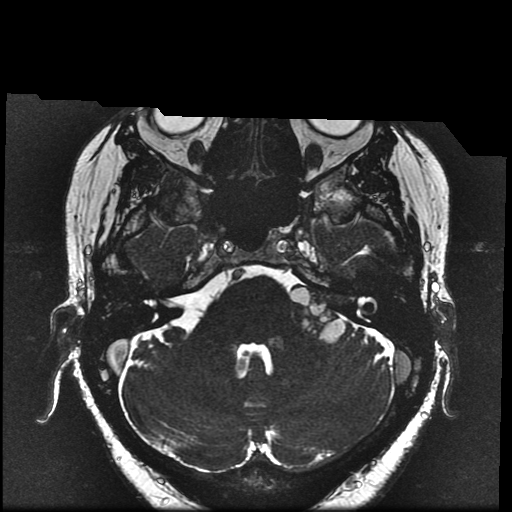
Routine clinical MRI of the inner ear region (axial, 1.5 T), woman; right side of the patient on the left.
Slice 31 of 64, heavily T2-weighted 3D FIESTA (0.5 mm spacing, numbered from below).
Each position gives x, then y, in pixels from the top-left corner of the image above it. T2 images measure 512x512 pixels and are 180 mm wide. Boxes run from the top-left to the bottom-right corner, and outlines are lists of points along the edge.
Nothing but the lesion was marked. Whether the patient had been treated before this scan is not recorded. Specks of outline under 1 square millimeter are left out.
Left vestibular schwannoma: box (x1=290 y1=285 x2=351 y2=347). Longest in-plane diameter 27 mm, perpendicular width 21 mm.
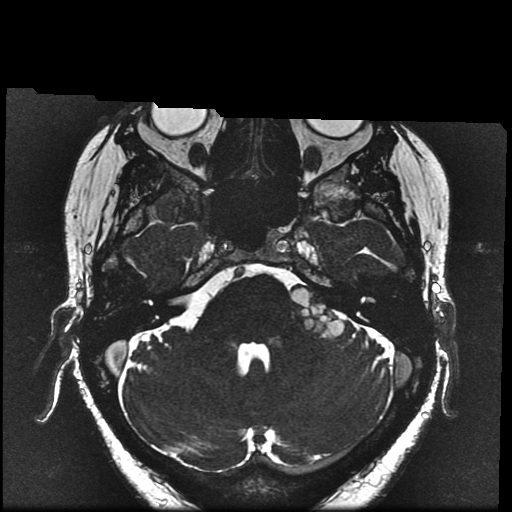
Slice 33 of 64, 1 mm higher.
The tumor on this image: box (x1=290 y1=284 x2=348 y2=342). Longest in-plane diameter 26 mm, perpendicular width 15 mm.
Left vestibular schwannoma, 27 x 21 mm at its widest on T2, 23 mm craniocaudally; volume 3.8 cm³.